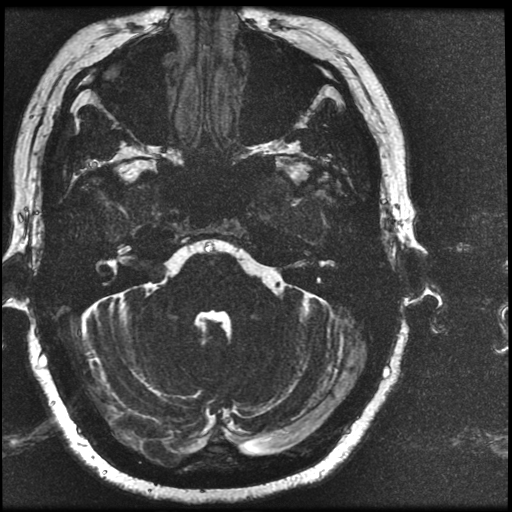
Axial 1.5 T MRI through the temporal bones and posterior fossa of a female patient; standard radiological display.
FIESTA, slice 33 of 56 (counted upward, 0.5 mm apart).
Findings:
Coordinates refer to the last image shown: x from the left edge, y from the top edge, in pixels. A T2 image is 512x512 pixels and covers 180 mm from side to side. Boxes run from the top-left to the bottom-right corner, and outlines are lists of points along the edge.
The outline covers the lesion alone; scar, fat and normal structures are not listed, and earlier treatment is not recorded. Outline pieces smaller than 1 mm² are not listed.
Vestibular schwannoma (acoustic neuroma) on the right, outline [130, 261], [132, 267], [135, 267], [135, 268], [142, 270], [149, 276], [149, 282], [150, 283], [161, 282], [162, 279], [165, 277], [166, 266], [162, 262], [159, 262], [157, 260], [147, 260], [147, 259], [131, 259], [131, 261]. Longest in-plane diameter 14 mm, perpendicular width 8.4 mm. Compared with the bright fluid it appears gray.
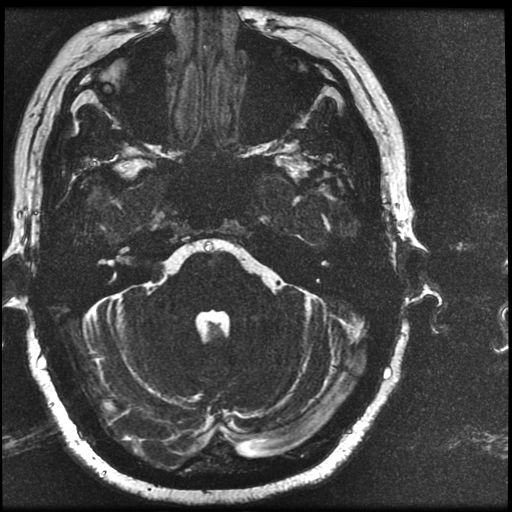
Slice 35 of 56.
The tumor on this image: outline [134, 260], [133, 262], [134, 266], [142, 267], [143, 269], [145, 269], [150, 275], [150, 279], [153, 282], [157, 283], [163, 278], [164, 263], [162, 261], [151, 260], [151, 259]. Longest in-plane diameter 12 mm, perpendicular width 7.9 mm. It is darker than the cerebrospinal fluid.
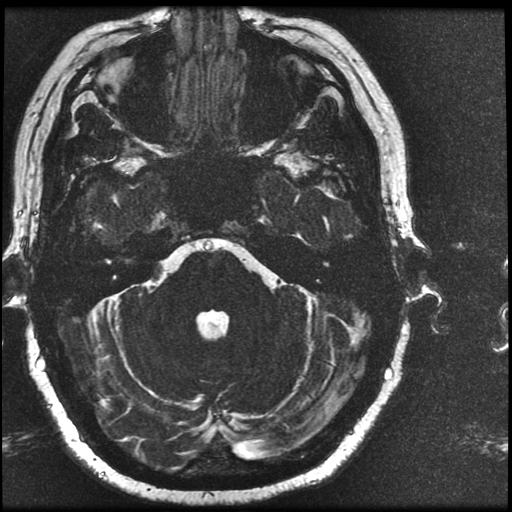
Slice 37 of 56.
The tumor on this image: box left=153, top=264, right=161, bottom=279. Longest in-plane diameter 5.9 mm, perpendicular width 3 mm.
Impression:
These levels pass through the upper part of the tumor, which is 7.5 mm tall in all.